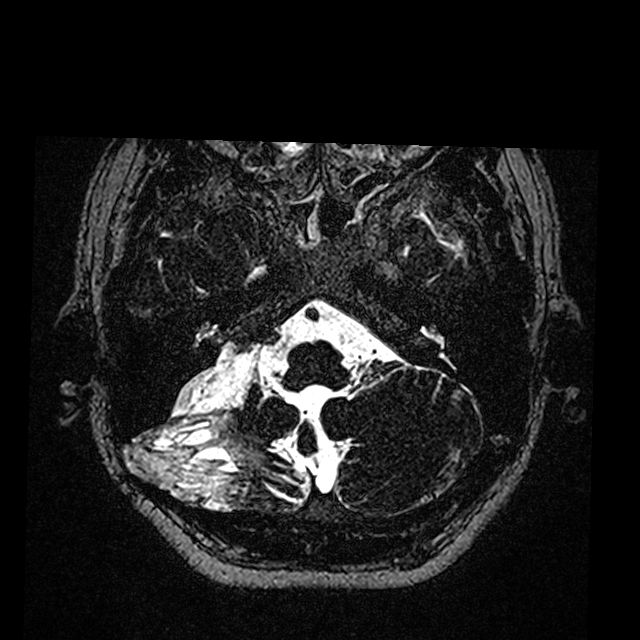
Axial 1.5 T MRI through the temporal bones and posterior fossa of a male patient; standard radiological display.
T2-weighted 3D SPACE, slice 26 of 72 (counted upward, 0.6 mm apart).
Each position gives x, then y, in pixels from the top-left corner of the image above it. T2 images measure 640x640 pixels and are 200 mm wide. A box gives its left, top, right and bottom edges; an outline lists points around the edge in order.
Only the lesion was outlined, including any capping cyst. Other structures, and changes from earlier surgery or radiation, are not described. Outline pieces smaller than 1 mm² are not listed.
On the patient's right side there is a vestibular schwannoma (acoustic neuroma): box (x1=264 y1=333 x2=279 y2=344). It measures 5.1 x 3.4 mm on this slice (longest diameter and the width at right angles to it).
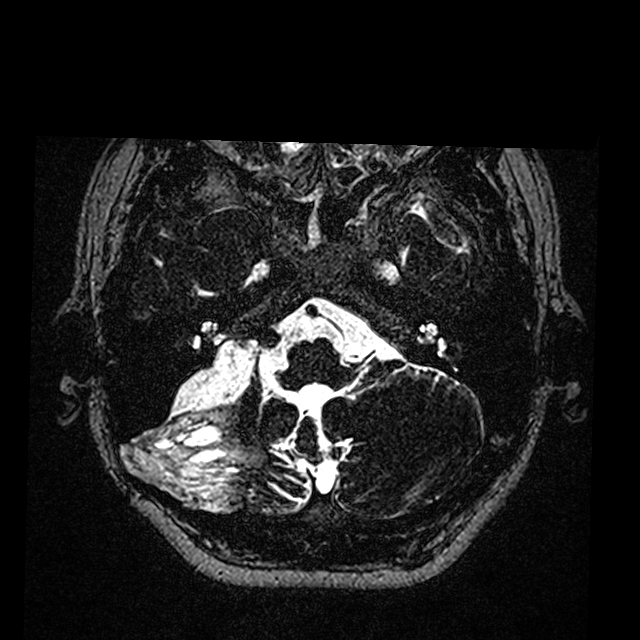
1.2 mm higher: slice 28/72.
Tumor: outline (267,329), (267,330), (264,330), (260,335), (260,344), (265,347), (271,348), (271,347), (274,347), (278,344), (278,342), (280,340), (280,336), (277,335), (276,332), (274,332), (272,329). It measures 6.7 x 6 mm on this slice (longest diameter and the width at right angles to it). It is darker than the cerebrospinal fluid.
These levels pass through the lower part of the tumor, which is 13 mm tall in all.